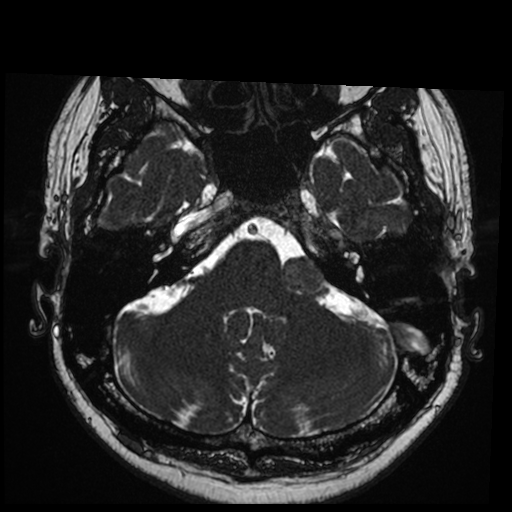
Axial MRI of the internal auditory canals at 1.5 T in a male patient, from routine clinical care. The patient's right is on the left of the image.
Slice 56 of 116, high-resolution T2-weighted (FIESTA) (0.5 mm spacing, numbered from below).
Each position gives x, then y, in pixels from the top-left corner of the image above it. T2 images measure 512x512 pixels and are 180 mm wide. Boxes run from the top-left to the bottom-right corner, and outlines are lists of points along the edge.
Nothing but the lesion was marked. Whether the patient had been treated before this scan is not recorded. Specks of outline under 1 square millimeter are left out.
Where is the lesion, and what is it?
Vestibular schwannoma on the left, outline (290, 258), (284, 265), (282, 273), (282, 284), (286, 292), (304, 298), (320, 295), (323, 292), (325, 277), (316, 267), (315, 263), (305, 257). On this slice it is 17 mm along its longest axis and 14 mm across. Compared with the bright fluid it appears gray.
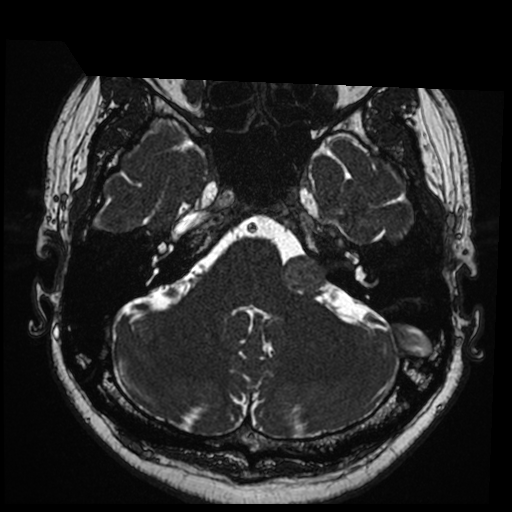
1 mm higher: slice 58/116.
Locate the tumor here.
Tumor: outline (281, 282), (288, 292), (298, 296), (307, 296), (324, 284), (324, 279), (329, 270), (340, 267), (355, 268), (355, 266), (347, 259), (322, 263), (305, 255), (295, 255), (289, 258), (282, 266). On this slice it is 27 mm along its longest axis and 15 mm across.
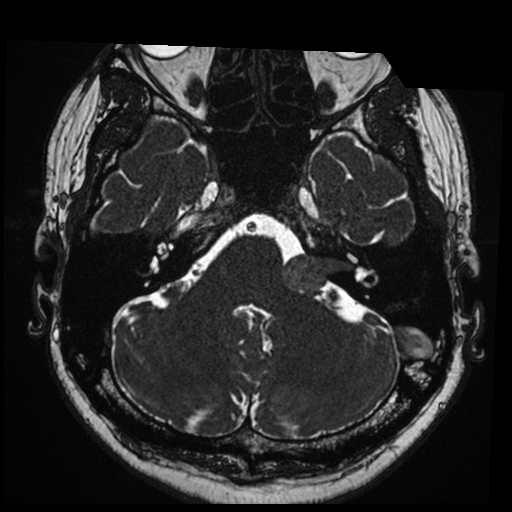
1 mm higher: slice 60/116.
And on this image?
Tumor: outline (282, 280), (286, 289), (290, 292), (296, 292), (304, 296), (316, 296), (326, 284), (329, 274), (332, 272), (355, 271), (355, 268), (345, 261), (299, 255), (284, 264), (282, 267). On this slice it is 26 mm along its longest axis and 15 mm across. It is darker than the cerebrospinal fluid.
Largest axial size 27 x 15 mm, craniocaudal extent 16 mm, volume 1.8 cm³ (from the T2 outlines on all slices).